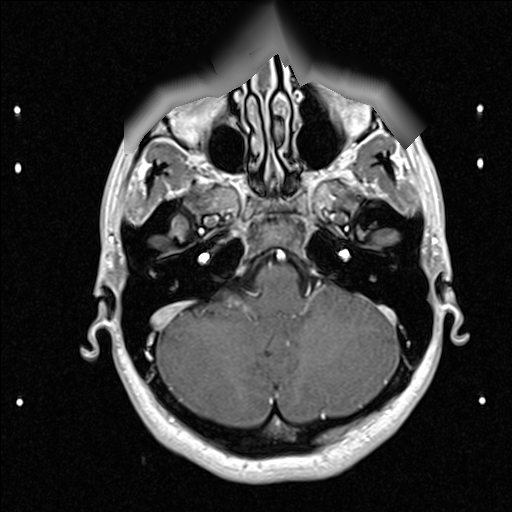
39-year-old female patient. Axial 1.5 T MRI through the skull base and posterior fossa, done to plan Gamma Knife treatment; right side of the patient on the left.
Contrast-enhanced T1-weighted 3D gradient-echo image, slice 33/120 from the bottom; slice spacing 1.5 mm.
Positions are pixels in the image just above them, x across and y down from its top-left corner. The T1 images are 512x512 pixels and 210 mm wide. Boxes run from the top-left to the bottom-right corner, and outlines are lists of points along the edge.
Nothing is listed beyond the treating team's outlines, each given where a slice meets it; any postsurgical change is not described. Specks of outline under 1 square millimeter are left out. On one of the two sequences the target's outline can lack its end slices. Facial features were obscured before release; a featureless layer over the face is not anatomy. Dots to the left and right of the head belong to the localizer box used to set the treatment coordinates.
Vestibular schwannoma on the right, box (x1=219 y1=290 x2=240 y2=308). Longest in-plane diameter 9.2 mm, perpendicular width 5.4 mm. Enhancement is heterogeneous, with some poorly enhancing parts.
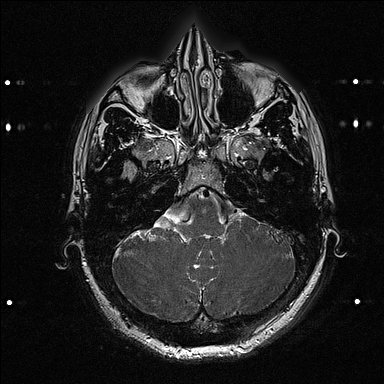
The matching high-resolution T2-weighted slice (14 of 40).
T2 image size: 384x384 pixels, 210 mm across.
Schwannoma, box (x1=158 y1=217 x2=174 y2=231). Longest in-plane diameter 9.9 mm, perpendicular width 6.4 mm.
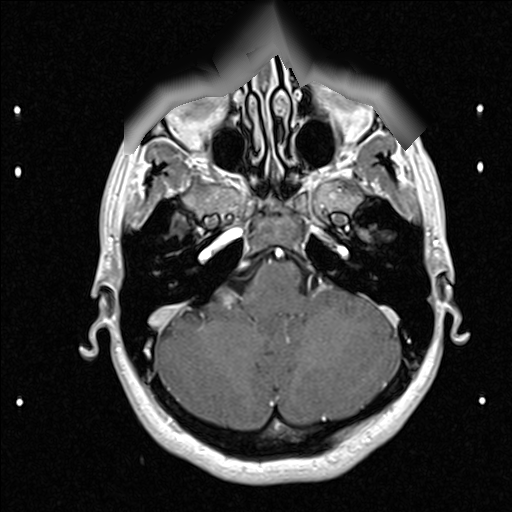
Next slice up, contrast-enhanced T1-weighted 3D gradient-echo (34 of 120).
Schwannoma, box (x1=215 y1=287 x2=238 y2=309). Longest in-plane diameter 11 mm, perpendicular width 7.3 mm. Enhancement is heterogeneous, with some poorly enhancing parts.
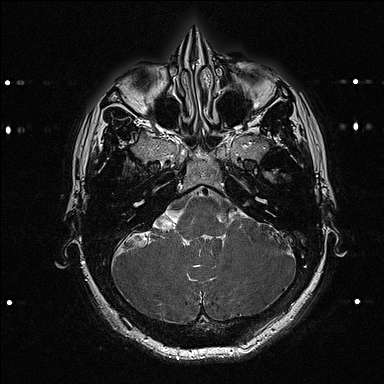
The matching high-resolution T2-weighted slice (15 of 40).
Schwannoma, box (x1=156 y1=212 x2=174 y2=232). Longest in-plane diameter 12 mm, perpendicular width 9.3 mm.
Right cochlea: box (x1=133 y1=200 x2=144 y2=207).
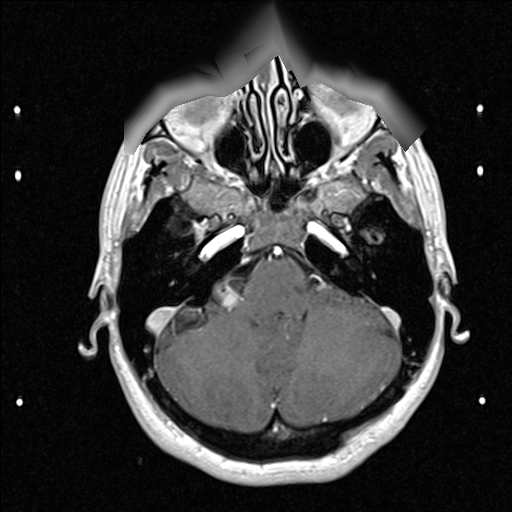
Next slice up, contrast-enhanced T1-weighted 3D gradient-echo (35 of 120).
Schwannoma, box (x1=213 y1=276 x2=241 y2=310). Longest in-plane diameter 14 mm, perpendicular width 11 mm. Much of its interior does not enhance and looks cystic.
Right cochlea: box (x1=184 y1=264 x2=200 y2=276).
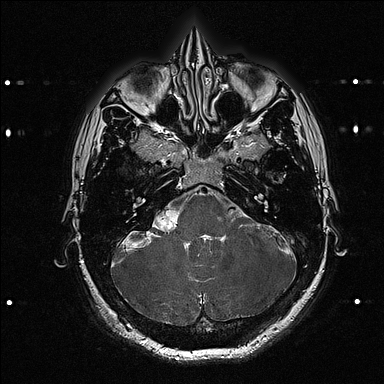
The matching high-resolution T2-weighted slice (16 of 40).
Schwannoma, box (x1=154 y1=206 x2=177 y2=233). Longest in-plane diameter 15 mm, perpendicular width 12 mm.
Right cochlea: box (x1=133 y1=197 x2=146 y2=208).
These levels pass through the lower part of a right vestibular schwannoma that spans 27 mm from bottom to top.
The shortest distance from the tumor to the cochlea, over all slices, is 6.6 mm.